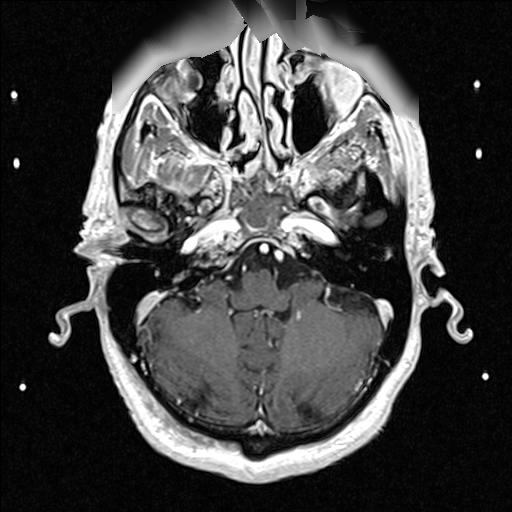
68-year-old male patient. Axial 1.5 T MRI through the skull base and posterior fossa, done to plan Gamma Knife treatment; right side of the patient on the left.
Contrast-enhanced T1-weighted, slice 29 of 120 (counted upward, 1.5 mm apart).
Findings:
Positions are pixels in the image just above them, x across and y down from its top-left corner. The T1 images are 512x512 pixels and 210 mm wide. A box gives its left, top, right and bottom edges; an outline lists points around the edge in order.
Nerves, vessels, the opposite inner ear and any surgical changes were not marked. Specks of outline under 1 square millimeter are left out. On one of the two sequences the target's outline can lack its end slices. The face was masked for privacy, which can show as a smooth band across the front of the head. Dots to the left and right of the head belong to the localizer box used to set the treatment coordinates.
On the patient's left side there is a vestibular schwannoma: box left=313, top=272, right=317, bottom=275. On this slice it is 1.7 mm along its longest axis and 1.5 mm across. This slice clips the lower edge of the tumor.
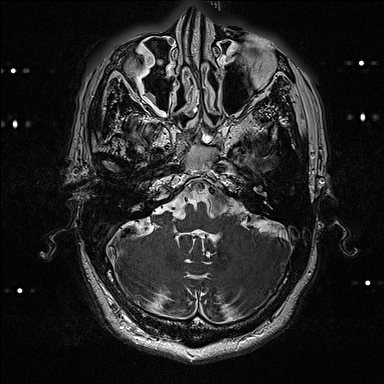
T2-weighted 3D turbo spin-echo, slice 16 of 40 (counted upward, 1.5 mm apart).
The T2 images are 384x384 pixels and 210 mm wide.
The tumor on this image: box left=236, top=200, right=244, bottom=207. On this slice it is 4.8 mm along its longest axis and 4.3 mm across.
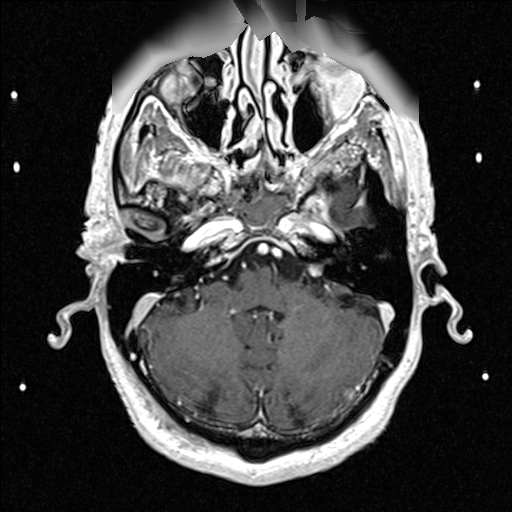
The matching contrast-enhanced T1-weighted slice (30 of 120).
The tumor on this image: box left=309, top=265, right=322, bottom=277. On this slice it is 6 mm along its longest axis and 5.2 mm across. It is bright after contrast.
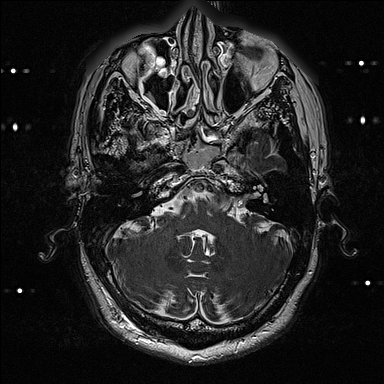
Slice 17 of 40, T2-weighted 3D turbo spin-echo.
The tumor on this image: outline [252, 196], [252, 199], [249, 200], [242, 208], [236, 207], [234, 205], [234, 200], [237, 197], [246, 195]. On this slice it is 11 mm along its longest axis and 6.5 mm across.
IMPRESSION:
These levels pass through the lower part of the tumor, which is 7.5 mm tall in all.